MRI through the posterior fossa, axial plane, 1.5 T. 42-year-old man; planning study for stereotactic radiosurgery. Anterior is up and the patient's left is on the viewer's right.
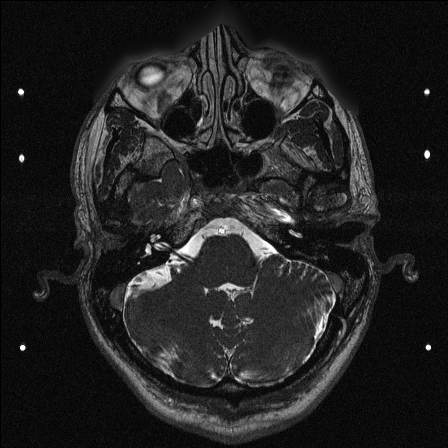
Heavily T2-weighted 3D CISS image, slice 17/80 from the bottom; slice spacing 1 mm.
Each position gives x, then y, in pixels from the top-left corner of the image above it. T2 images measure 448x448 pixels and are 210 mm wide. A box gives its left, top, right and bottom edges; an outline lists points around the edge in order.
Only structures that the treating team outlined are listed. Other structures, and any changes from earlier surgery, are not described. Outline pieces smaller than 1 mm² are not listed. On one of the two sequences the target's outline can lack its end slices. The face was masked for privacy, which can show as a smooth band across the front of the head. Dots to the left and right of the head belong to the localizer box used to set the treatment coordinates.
This slice is below the outlined tumor.
The left cochlea: box (x1=289 y1=229 x2=296 y2=236).
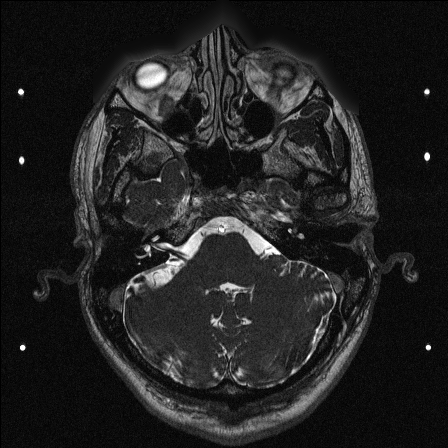
Next slice up, heavily T2-weighted 3D CISS (18 of 80).
The left cochlea: box (x1=288 y1=228 x2=297 y2=233).
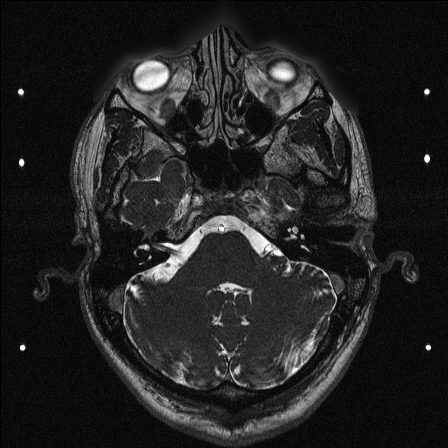
Next slice up, heavily T2-weighted 3D CISS (19 of 80).
The left cochlea: box (x1=287 y1=226 x2=298 y2=234).
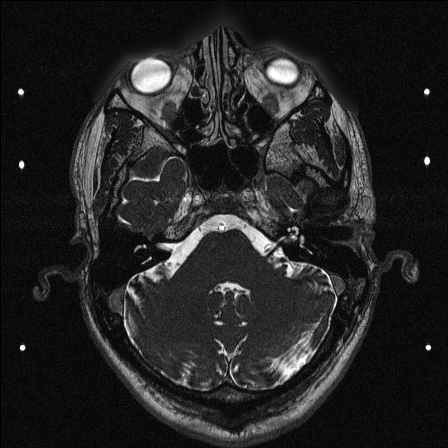
Next slice up, heavily T2-weighted 3D CISS (20 of 80).
Left acoustic neuroma (vestibular schwannoma): box (x1=285 y1=237 x2=292 y2=243). It measures 3.2 x 2.7 mm on this slice (longest diameter and the width at right angles to it).
The left cochlea: box (x1=287 y1=226 x2=299 y2=235).
These levels pass through the lower part of a left acoustic neuroma (vestibular schwannoma) that spans 5 mm from bottom to top.
At their closest over all slices, the outlines of the tumor and the cochlea are 1.7 mm apart.